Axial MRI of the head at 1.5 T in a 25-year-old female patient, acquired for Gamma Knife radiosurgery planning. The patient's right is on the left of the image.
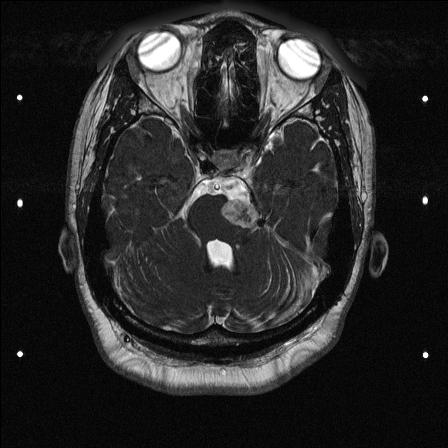
High-resolution T2-weighted (CISS), slice 24 of 80 (counted upward, 1.5 mm apart).
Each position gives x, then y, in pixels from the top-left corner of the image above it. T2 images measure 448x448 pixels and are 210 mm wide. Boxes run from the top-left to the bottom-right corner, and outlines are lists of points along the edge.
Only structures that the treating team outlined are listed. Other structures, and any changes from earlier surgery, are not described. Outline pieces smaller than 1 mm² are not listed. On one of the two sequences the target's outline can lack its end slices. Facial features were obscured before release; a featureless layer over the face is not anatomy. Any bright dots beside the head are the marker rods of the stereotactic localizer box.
There is a left-sided vestibular schwannoma, outline [257, 228], [256, 229], [249, 228], [232, 223], [221, 215], [221, 211], [223, 206], [228, 201], [235, 199], [241, 200], [251, 205], [255, 211], [257, 219]. On this slice it is 19 mm along its longest axis and 12 mm across. It is darker than the cerebrospinal fluid.
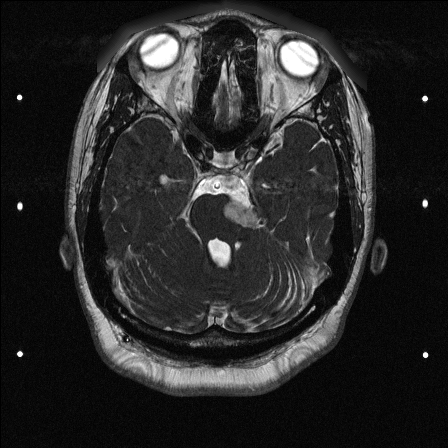
Next slice up, high-resolution T2-weighted (CISS) (25 of 80).
Tumor: outline [257, 226], [254, 229], [242, 226], [225, 217], [223, 213], [224, 207], [228, 202], [232, 200], [242, 202], [254, 211], [256, 216]. On this slice it is 18 mm along its longest axis and 9.9 mm across. Compared with the bright fluid it appears gray.
These levels pass through the upper part of the tumor, which is 24 mm tall in all.